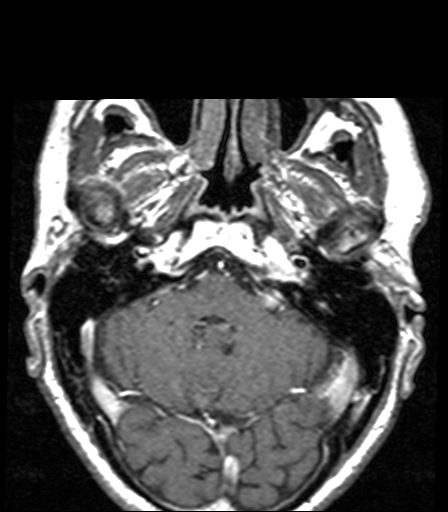
Axial 1.5 T MRI through the temporal bones and posterior fossa of a man; standard radiological display.
Slice 4 of 18, post-gadolinium T1-weighted (2.2 mm spacing, numbered from below).
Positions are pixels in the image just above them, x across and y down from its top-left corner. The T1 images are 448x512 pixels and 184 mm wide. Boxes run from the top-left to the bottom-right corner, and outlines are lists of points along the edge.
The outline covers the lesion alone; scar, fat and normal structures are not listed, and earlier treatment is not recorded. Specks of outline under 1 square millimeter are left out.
There is a left-sided vestibular schwannoma, outline [261, 292], [261, 295], [263, 296], [263, 304], [265, 306], [273, 307], [274, 305], [277, 305], [279, 308], [284, 308], [284, 304], [283, 304], [284, 297], [279, 292], [275, 292], [275, 291], [269, 291], [269, 292], [262, 291]. Longest in-plane diameter 11 mm, perpendicular width 7.9 mm. It enhances and is brighter than brain. This slice clips the lower edge of the tumor.
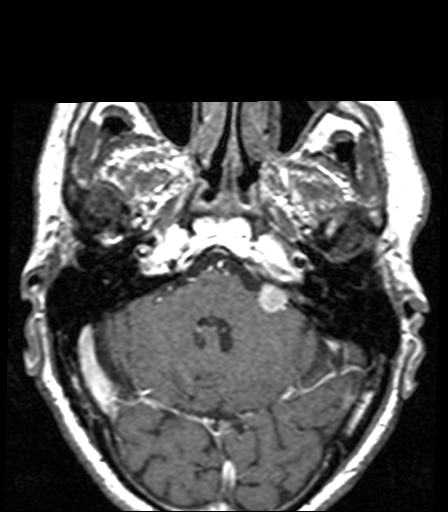
2.2 mm higher: slice 5/18.
The tumor on this image: outline [264, 284], [258, 294], [258, 304], [263, 309], [269, 312], [276, 313], [279, 310], [284, 310], [285, 305], [288, 301], [288, 294], [270, 282], [267, 282], [266, 284]. Longest in-plane diameter 13 mm, perpendicular width 12 mm. The lesion enhances fairly homogeneously.
These levels pass through the lower part of a left vestibular schwannoma that spans 11 mm from bottom to top.